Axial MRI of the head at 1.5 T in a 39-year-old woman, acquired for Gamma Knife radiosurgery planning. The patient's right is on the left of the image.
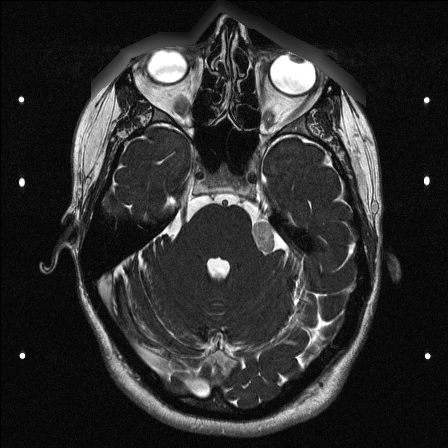
Heavily T2-weighted 3D CISS, slice 38 of 80 (counted upward, 1.5 mm apart).
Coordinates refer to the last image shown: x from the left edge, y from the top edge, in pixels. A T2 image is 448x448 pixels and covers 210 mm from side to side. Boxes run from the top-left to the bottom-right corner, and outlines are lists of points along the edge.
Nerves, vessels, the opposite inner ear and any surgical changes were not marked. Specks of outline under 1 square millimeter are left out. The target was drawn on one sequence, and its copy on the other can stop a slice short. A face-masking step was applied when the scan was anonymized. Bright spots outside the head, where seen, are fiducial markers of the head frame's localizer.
Vestibular schwannoma (acoustic neuroma) on the left, box x1=252, y1=222, x2=274, y2=253. Longest in-plane diameter 15 mm, perpendicular width 9.7 mm. Compared with the bright fluid it appears gray.
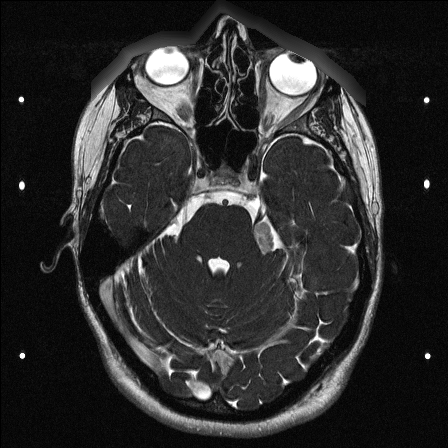
Next slice up, heavily T2-weighted 3D CISS (39 of 80).
The tumor on this image: box x1=254, y1=222, x2=273, y2=254. Longest in-plane diameter 15 mm, perpendicular width 8.9 mm.
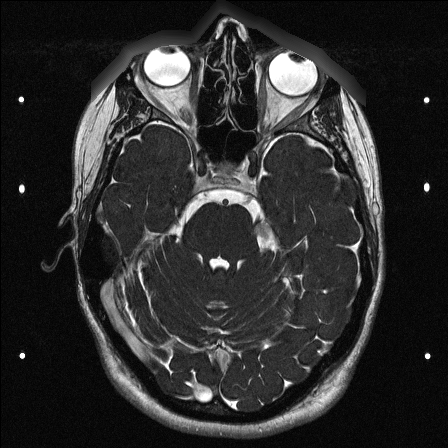
Next slice up, heavily T2-weighted 3D CISS (40 of 80).
The tumor on this image: box x1=254, y1=222, x2=271, y2=241. Longest in-plane diameter 9.6 mm, perpendicular width 7.9 mm. Its signal is lower than that of CSF on this sequence.
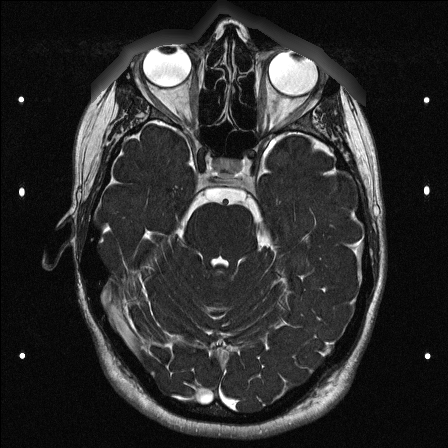
Next slice up, heavily T2-weighted 3D CISS (41 of 80).
The tumor on this image: box x1=260, y1=222, x2=270, y2=235. Longest in-plane diameter 6.2 mm, perpendicular width 4.5 mm. The tumor's outline ends on this slice.
These levels pass through the upper part of a left vestibular schwannoma (acoustic neuroma) that spans 15 mm from bottom to top.